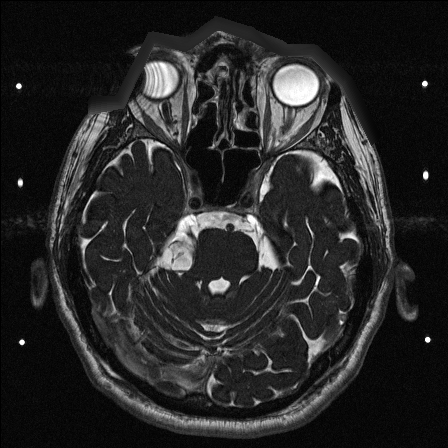
Stereotactic planning MRI (1.5 T), axial, 70-year-old man. Standard radiological display.
CISS, slice 35 of 80 (counted upward, 1.5 mm apart).
FINDINGS:
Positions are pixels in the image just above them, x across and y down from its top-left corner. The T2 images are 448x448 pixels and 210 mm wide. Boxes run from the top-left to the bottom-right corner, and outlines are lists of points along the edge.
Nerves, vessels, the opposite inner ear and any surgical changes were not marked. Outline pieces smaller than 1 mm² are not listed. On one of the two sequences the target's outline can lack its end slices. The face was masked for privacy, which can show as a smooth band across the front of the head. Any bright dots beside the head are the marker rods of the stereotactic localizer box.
On the patient's right side there is a vestibular schwannoma: box left=161, top=236, right=197, bottom=272. It measures 19 x 16 mm on this slice (longest diameter and the width at right angles to it).
IMPRESSION:
This level passes through the upper part of the tumor, which is 28 mm tall in all.